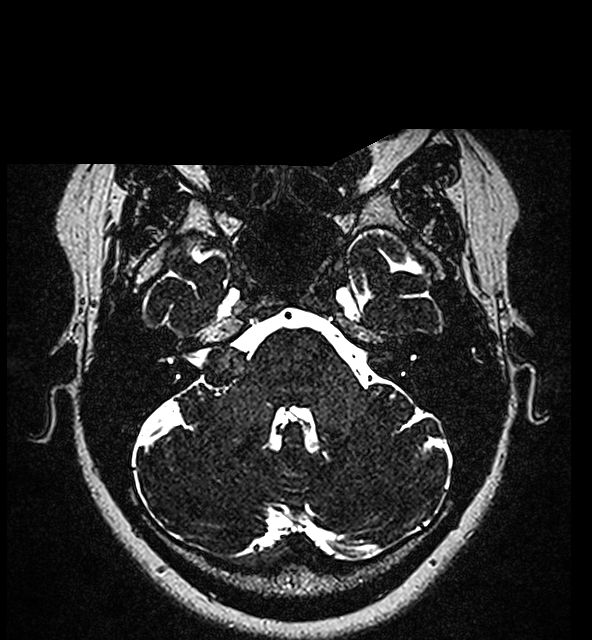
Axial 1.5 T MRI through the temporal bones and posterior fossa of a female patient; standard radiological display.
Heavily T2-weighted, slice 39 of 72 (counted upward, 0.6 mm apart).
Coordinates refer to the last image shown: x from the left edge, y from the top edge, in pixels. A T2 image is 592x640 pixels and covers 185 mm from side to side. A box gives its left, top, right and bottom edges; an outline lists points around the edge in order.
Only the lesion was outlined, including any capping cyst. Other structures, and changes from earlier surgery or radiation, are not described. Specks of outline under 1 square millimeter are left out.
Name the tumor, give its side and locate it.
Vestibular schwannoma on the right, outline [213, 347], [204, 361], [204, 378], [209, 385], [225, 387], [232, 385], [245, 377], [248, 371], [246, 354], [232, 346]. Longest in-plane diameter 15 mm, perpendicular width 13 mm. It is darker than the cerebrospinal fluid.
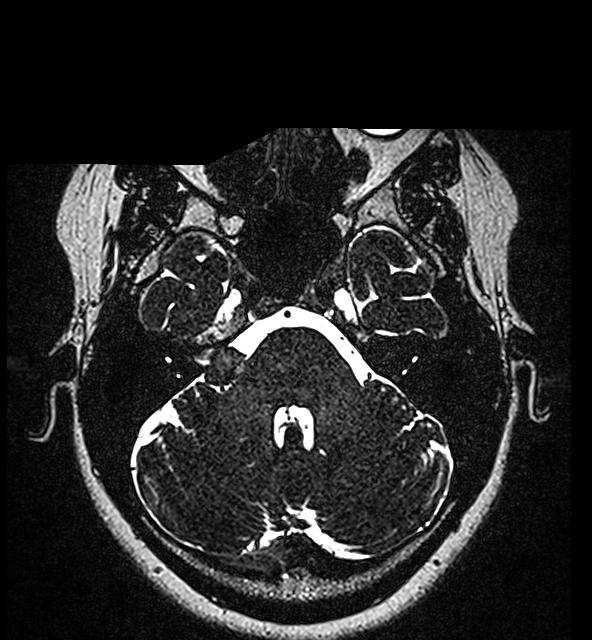
Slice 41 of 72.
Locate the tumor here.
The tumor on this image: outline [244, 355], [233, 346], [225, 346], [213, 351], [210, 355], [211, 363], [205, 372], [206, 383], [212, 385], [226, 385], [238, 381], [244, 375], [246, 370]. Longest in-plane diameter 15 mm, perpendicular width 12 mm. It is darker than the cerebrospinal fluid.
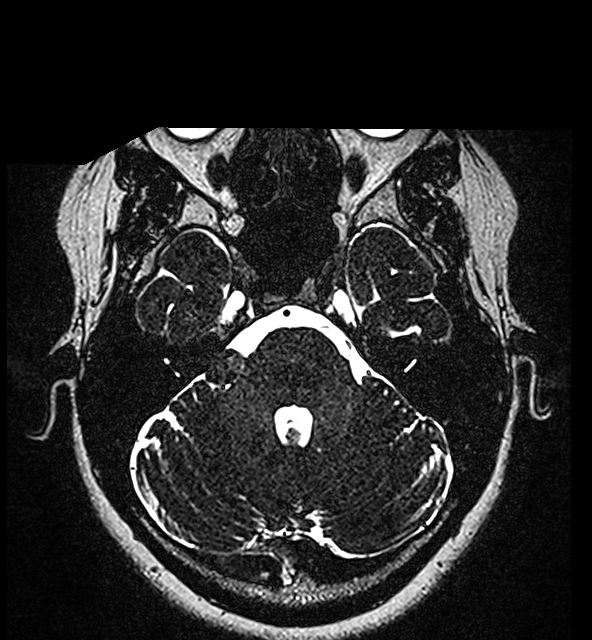
Slice 43 of 72.
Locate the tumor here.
The tumor on this image: outline [243, 357], [235, 350], [226, 350], [225, 352], [221, 353], [206, 369], [206, 381], [220, 386], [225, 386], [226, 384], [230, 383], [243, 370]. Longest in-plane diameter 14 mm, perpendicular width 9.3 mm.
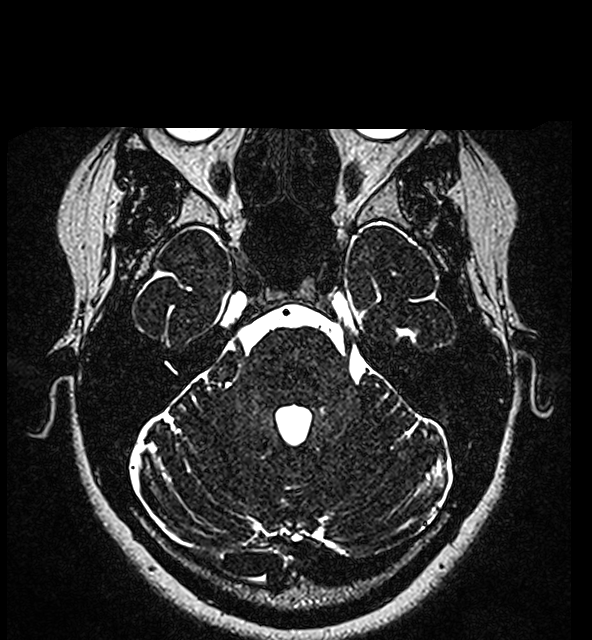
Slice 45 of 72.
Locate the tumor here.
The tumor on this image: outline [232, 351], [226, 352], [226, 354], [223, 357], [221, 357], [220, 360], [217, 362], [216, 366], [214, 366], [210, 371], [208, 371], [209, 384], [225, 383], [234, 378], [241, 364], [239, 357]. Longest in-plane diameter 13 mm, perpendicular width 7.7 mm. Compared with the bright fluid it appears gray.
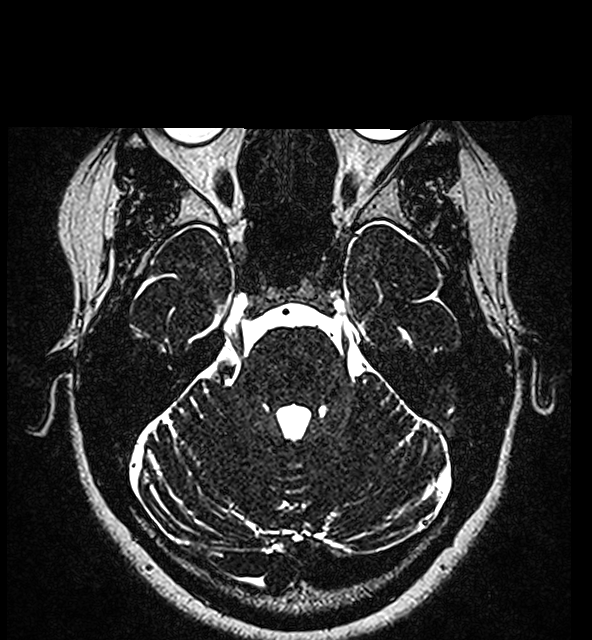
Slice 47 of 72.
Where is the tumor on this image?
The tumor on this image: box left=216, top=363, right=234, bottom=378. Longest in-plane diameter 6.5 mm, perpendicular width 4.9 mm.
These levels pass through the upper part of a right vestibular schwannoma that spans 12 mm from bottom to top.